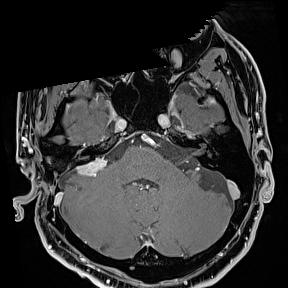
Axial MRI of the internal auditory canals at 3 T in a male patient, from routine clinical care. The patient's right is on the left of the image.
Contrast-enhanced T1-weighted, slice 28 of 44 (counted upward, 1 mm apart).
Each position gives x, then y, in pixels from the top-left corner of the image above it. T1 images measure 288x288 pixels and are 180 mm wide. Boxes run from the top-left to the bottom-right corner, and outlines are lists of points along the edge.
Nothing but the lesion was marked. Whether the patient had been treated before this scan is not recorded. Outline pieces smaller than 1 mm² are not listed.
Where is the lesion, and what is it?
There is a right-sided vestibular schwannoma, outline (107, 160), (101, 160), (96, 158), (93, 162), (89, 162), (84, 166), (76, 167), (76, 170), (78, 171), (78, 174), (92, 177), (97, 171), (101, 170), (107, 165). On this slice it is 20 mm along its longest axis and 10 mm across. It enhances strongly and fairly evenly.
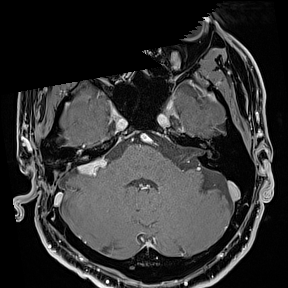
Slice 29 of 44.
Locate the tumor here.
Schwannoma, box [77, 158, 107, 176]. On this slice it is 20 mm along its longest axis and 10 mm across.
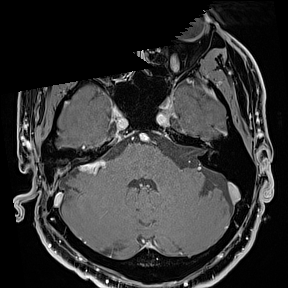
Slice 30 of 44.
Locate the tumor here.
Schwannoma, box [77, 160, 106, 175]. On this slice it is 19 mm along its longest axis and 8.4 mm across. It enhances and is brighter than brain.
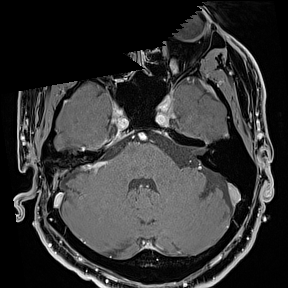
Slice 31 of 44.
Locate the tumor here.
Schwannoma, outline (109, 161), (98, 161), (93, 164), (84, 164), (81, 166), (81, 170), (88, 171), (89, 169), (92, 169), (93, 173), (97, 173), (97, 171), (100, 169), (101, 166), (103, 166), (105, 164), (108, 164). On this slice it is 18 mm along its longest axis and 7.7 mm across. This slice clips the upper edge of the tumor.
These levels pass through the upper part of a right vestibular schwannoma that spans 12 mm from bottom to top.